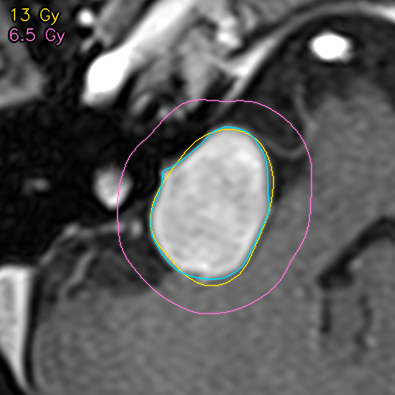
Gamma Knife treatment plan for a 66-year-old female patient, shown on enlarged axial MRI (54 mm across). The patient's right is on the left of the image.
Lower level, T1-weighted with contrast.
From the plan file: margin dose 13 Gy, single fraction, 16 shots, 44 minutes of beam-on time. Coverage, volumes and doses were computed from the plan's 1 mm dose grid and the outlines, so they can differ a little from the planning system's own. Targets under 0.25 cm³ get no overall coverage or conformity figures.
A right acoustic neuroma (vestibular schwannoma) is outlined in cyan. The prescription dose of 13 Gy is drawn in yellow and the 6.5 Gy isodose in pink. The prescription line covers about 98% of the target on this slice.
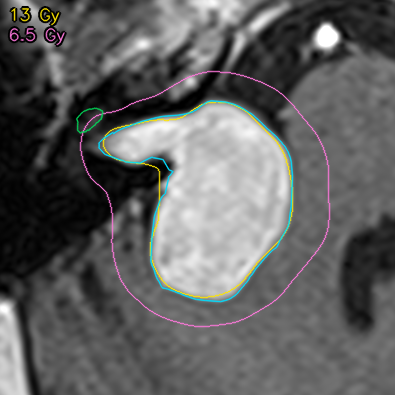
Level of the largest cross-section, T1-weighted with contrast.
Green: the right cochlea. The prescription line covers about 96% of the target on this slice. The 6.5 Gy line crosses the cochlea on this slice.
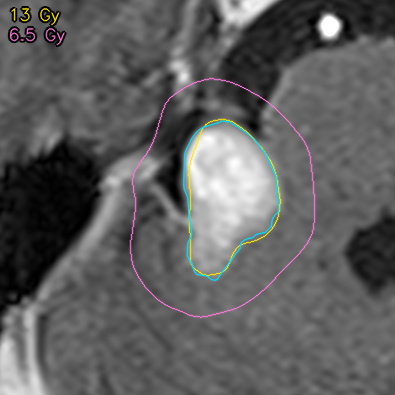
T1-weighted with contrast, upper part of the target.
The prescription line covers about 95% of the target on this slice.
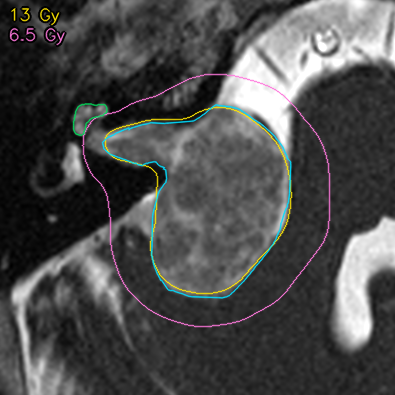
CISS, level of the cochlea.
The prescription line covers about 97% of the target on this slice. The cochlea lies outside the 6.5 Gy line on this slice.
The target volume is 5.3 cm³ and the prescription isodose volume is 5.4 cm³. Coverage is about 96% and selectivity about 0.95, for a Paddick conformity index of about 0.91. The gradient index is about 2.6. The maximum dose is about 24 Gy, so the prescription falls on the 53% isodose.
Whole-cochlea dose: mean ~5.4 Gy, maximum ~7.8 Gy.